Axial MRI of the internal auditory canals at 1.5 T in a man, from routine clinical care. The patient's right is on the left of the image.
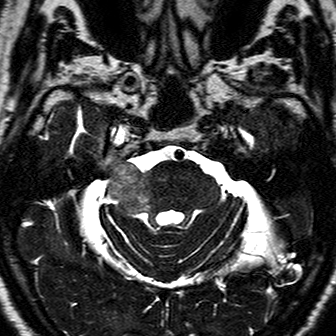
High-resolution T2-weighted (DRIVE), slice 29 of 50 (counted upward, 0.7 mm apart).
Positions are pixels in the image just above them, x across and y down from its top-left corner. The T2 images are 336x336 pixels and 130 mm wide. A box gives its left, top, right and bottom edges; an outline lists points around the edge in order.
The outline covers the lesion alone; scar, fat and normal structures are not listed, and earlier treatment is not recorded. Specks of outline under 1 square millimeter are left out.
There is a right-sided vestibular schwannoma (acoustic neuroma), outline [102, 158], [99, 163], [99, 168], [101, 171], [107, 172], [110, 175], [110, 183], [107, 191], [112, 199], [121, 202], [137, 197], [137, 195], [142, 192], [141, 170], [135, 163], [126, 161], [114, 154], [106, 155]. On this slice it is 20 mm along its longest axis and 16 mm across. It is darker than the cerebrospinal fluid.
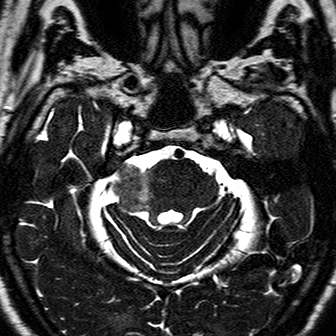
Slice 31 of 50, 1.4 mm higher.
The tumor on this image: outline [112, 158], [108, 167], [121, 171], [121, 178], [117, 180], [115, 184], [115, 192], [118, 194], [118, 204], [123, 209], [133, 207], [141, 196], [140, 169], [134, 165], [127, 164], [121, 158]. On this slice it is 21 mm along its longest axis and 13 mm across. Its signal is lower than that of CSF on this sequence.
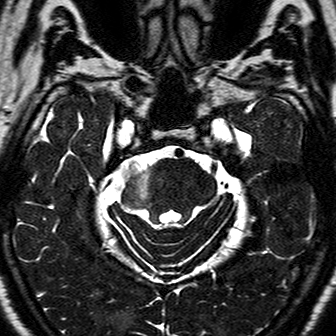
Slice 33 of 50, 1.4 mm higher.
The tumor on this image: outline [131, 160], [128, 166], [120, 168], [122, 180], [114, 183], [114, 191], [119, 193], [125, 183], [126, 187], [122, 194], [122, 202], [129, 208], [137, 209], [144, 207], [139, 197], [139, 182], [144, 169], [141, 168], [137, 160]. On this slice it is 19 mm along its longest axis and 12 mm across.
These levels pass through the upper part of a right vestibular schwannoma (acoustic neuroma) that spans 18 mm from bottom to top.